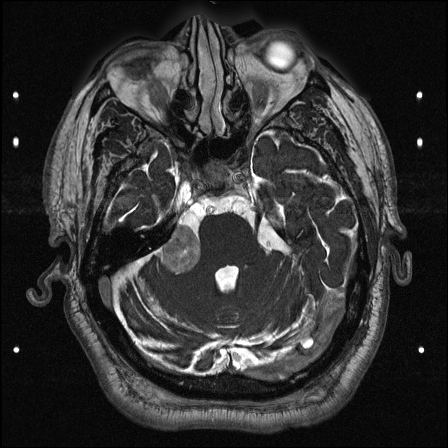
67-year-old male patient. Axial 1.5 T MRI through the skull base and posterior fossa, done to plan Gamma Knife treatment; right side of the patient on the left.
CISS, slice 17 of 80 (counted upward, 1.5 mm apart).
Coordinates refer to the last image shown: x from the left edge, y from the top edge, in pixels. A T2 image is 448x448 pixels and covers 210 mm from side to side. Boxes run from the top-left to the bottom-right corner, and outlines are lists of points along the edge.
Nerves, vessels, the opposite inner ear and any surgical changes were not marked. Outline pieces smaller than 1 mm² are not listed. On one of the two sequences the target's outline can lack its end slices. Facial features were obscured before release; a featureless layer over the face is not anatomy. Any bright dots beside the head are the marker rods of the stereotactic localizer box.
Right vestibular schwannoma (acoustic neuroma): outline (188, 227), (193, 231), (200, 244), (199, 258), (191, 269), (182, 272), (172, 271), (165, 264), (163, 255), (163, 245), (168, 241), (177, 226). Longest in-plane diameter 22 mm, perpendicular width 18 mm. Its signal is lower than that of CSF on this sequence.
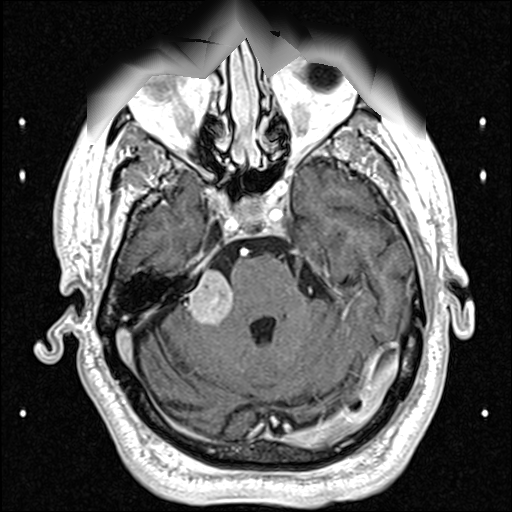
Nearly the same level, T1-weighted with contrast, slice 38/120.
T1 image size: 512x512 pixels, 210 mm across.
Schwannoma, outline (192, 315), (190, 305), (190, 293), (196, 288), (206, 271), (218, 272), (224, 278), (233, 292), (232, 304), (229, 312), (222, 320), (212, 324), (201, 323). Longest in-plane diameter 22 mm, perpendicular width 18 mm. The lesion enhances fairly homogeneously.
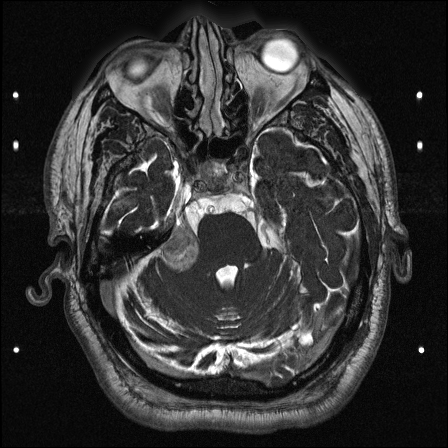
Next slice up, CISS (18 of 80).
Schwannoma, outline (178, 229), (164, 245), (164, 256), (168, 265), (173, 268), (182, 269), (190, 266), (196, 258), (198, 244), (194, 235), (188, 228). Longest in-plane diameter 20 mm, perpendicular width 16 mm. Compared with the bright fluid it appears gray.
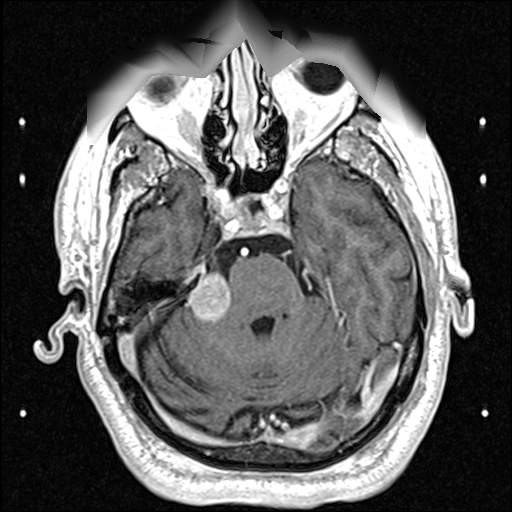
Nearly the same level, T1-weighted with contrast, slice 39/120.
Schwannoma, outline (207, 275), (218, 274), (225, 282), (230, 292), (228, 308), (221, 318), (212, 321), (202, 320), (196, 316), (191, 305), (191, 293). Longest in-plane diameter 20 mm, perpendicular width 16 mm. The lesion enhances fairly homogeneously.
These levels pass through the upper part of a right vestibular schwannoma (acoustic neuroma) that spans 22 mm from bottom to top.